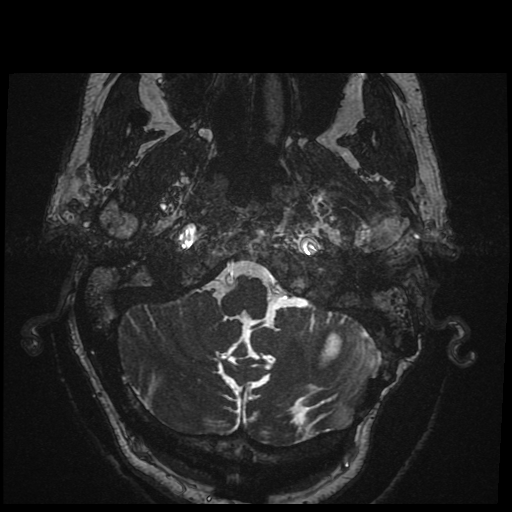
Routine clinical MRI of the inner ear region (axial, 1.5 T), woman; right side of the patient on the left.
High-resolution T2-weighted (FIESTA), slice 10 of 72 (counted upward, 0.5 mm apart).
FINDINGS:
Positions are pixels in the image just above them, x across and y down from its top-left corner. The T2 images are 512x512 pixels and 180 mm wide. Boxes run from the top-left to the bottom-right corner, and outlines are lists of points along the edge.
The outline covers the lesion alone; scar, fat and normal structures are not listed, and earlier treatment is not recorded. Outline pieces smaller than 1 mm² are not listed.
There is a left-sided vestibular schwannoma, outline [330, 333], [329, 338], [325, 344], [325, 348], [322, 352], [322, 357], [323, 358], [333, 359], [333, 358], [335, 358], [336, 353], [341, 346], [342, 338], [333, 334], [333, 333]. Longest in-plane diameter 9.7 mm, perpendicular width 7 mm.
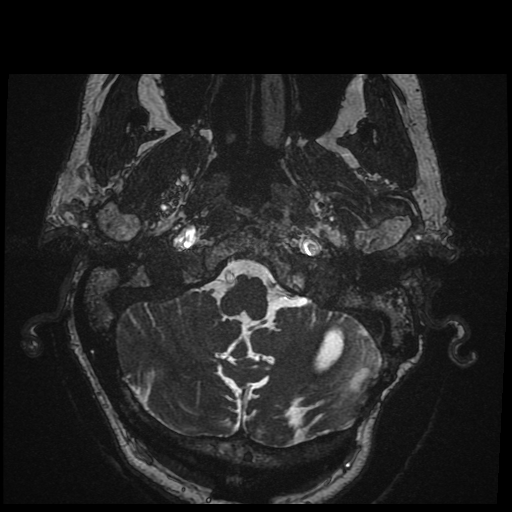
Slice 12 of 72.
The tumor on this image: outline [336, 328], [332, 328], [329, 331], [328, 335], [326, 336], [323, 342], [322, 349], [318, 354], [317, 368], [319, 370], [323, 370], [326, 366], [330, 365], [340, 354], [341, 346], [343, 344], [343, 338], [342, 338], [343, 335]. Longest in-plane diameter 16 mm, perpendicular width 7.1 mm.
IMPRESSION:
These levels pass through the lower part of the tumor, which is 30 mm tall in all.